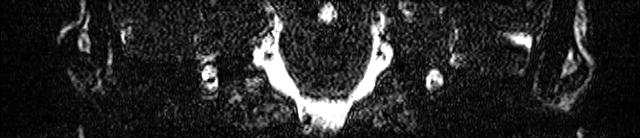
Routine MRI of the internal auditory meatuses and cerebellopontine angles, coronal plane, 1.5 T, male patient. The patient's left is on the viewer's right. These are multiplanar reformats.
T2-weighted 3D SPACE, slice 30 of 72 (counted from the front, 0.4 mm apart).
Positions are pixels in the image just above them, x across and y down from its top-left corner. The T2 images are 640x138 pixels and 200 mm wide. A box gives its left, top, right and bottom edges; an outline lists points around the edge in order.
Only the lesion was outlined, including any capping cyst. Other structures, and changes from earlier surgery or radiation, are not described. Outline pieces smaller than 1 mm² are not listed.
Acoustic neuroma (vestibular schwannoma) on the left, box [420, 76, 426, 81]. On this slice it is 5 mm along its longest axis and 1.9 mm across. This is the most anterior slice with a tumor outline.
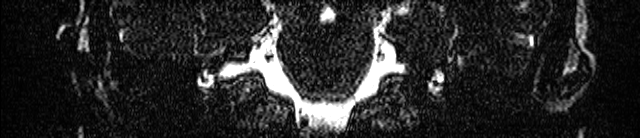
Slice 33 of 72.
Tumor: box [404, 63, 432, 83]. On this slice it is 9.6 mm along its longest axis and 6 mm across.
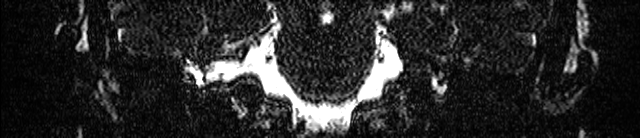
Slice 36 of 72.
Tumor: box [403, 62, 433, 85]. On this slice it is 10 mm along its longest axis and 7.5 mm across. Compared with the bright fluid it appears gray.
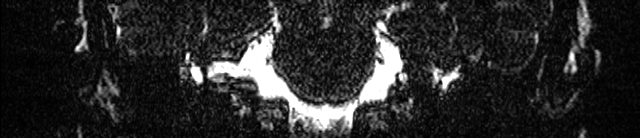
Slice 39 of 72.
Tumor: box [402, 59, 434, 85]. On this slice it is 12 mm along its longest axis and 9.3 mm across.
These levels pass through the front part of the tumor, which measures 10 mm from front to back in all.